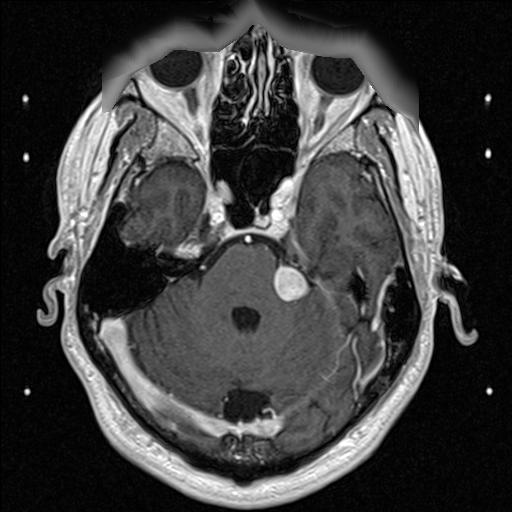
MRI through the posterior fossa, axial plane, 1.5 T. 55-year-old man; planning study for stereotactic radiosurgery. Anterior is up and the patient's left is on the viewer's right.
Slice 34 of 120, contrast-enhanced T1-weighted 3D gradient-echo (1.5 mm spacing, numbered from below).
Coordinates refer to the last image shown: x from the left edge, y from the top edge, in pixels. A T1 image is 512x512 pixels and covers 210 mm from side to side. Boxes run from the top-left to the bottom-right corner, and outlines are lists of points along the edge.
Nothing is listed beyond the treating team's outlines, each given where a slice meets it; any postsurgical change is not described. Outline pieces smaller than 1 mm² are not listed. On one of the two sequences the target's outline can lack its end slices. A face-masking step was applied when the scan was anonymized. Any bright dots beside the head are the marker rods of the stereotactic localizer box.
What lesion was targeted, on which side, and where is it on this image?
On the patient's left side there is a vestibular schwannoma (acoustic neuroma): box x1=274, y1=266, x2=309, y2=302. Longest in-plane diameter 16 mm, perpendicular width 13 mm. The lesion enhances fairly homogeneously.
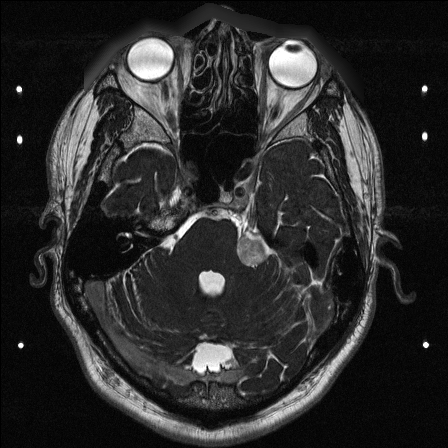
Nearly the same level, thin-slice T2-weighted CISS, slice 31/80.
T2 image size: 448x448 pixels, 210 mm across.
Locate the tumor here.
Schwannoma, box x1=237, y1=235, x2=268, y2=267. Longest in-plane diameter 16 mm, perpendicular width 13 mm. Compared with the bright fluid it appears gray.
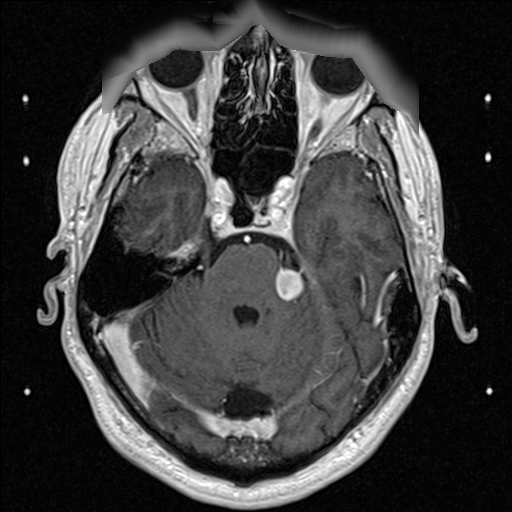
Contrast-enhanced T1-weighted 3D gradient-echo, one slice higher (35/120).
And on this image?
Schwannoma, box x1=275, y1=269, x2=304, y2=300. Longest in-plane diameter 13 mm, perpendicular width 12 mm.
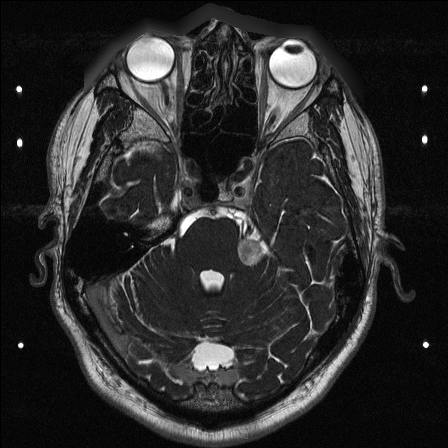
Nearly the same level, thin-slice T2-weighted CISS, slice 32/80.
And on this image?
Schwannoma, box x1=238, y1=238, x2=264, y2=266. Longest in-plane diameter 13 mm, perpendicular width 12 mm. Compared with the bright fluid it appears gray.
These levels pass through the upper part of a left vestibular schwannoma (acoustic neuroma) that spans 20 mm from bottom to top.